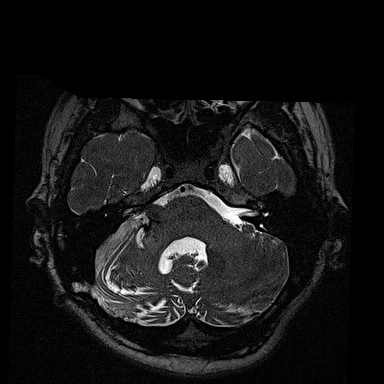
Routine MRI of the internal auditory meatuses and cerebellopontine angles, axial plane, 3 T, male patient. The patient's left is on the viewer's right.
T2-weighted 3D SPACE image, slice 30/56 from the bottom; slice spacing 0.5 mm.
FINDINGS:
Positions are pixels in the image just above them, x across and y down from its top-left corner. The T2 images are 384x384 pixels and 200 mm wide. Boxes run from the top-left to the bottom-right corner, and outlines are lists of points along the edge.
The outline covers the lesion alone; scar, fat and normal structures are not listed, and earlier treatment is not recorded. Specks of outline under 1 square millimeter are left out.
Vestibular schwannoma on the right, outline (133, 210), (137, 211), (141, 209), (146, 209), (147, 215), (153, 222), (160, 222), (160, 220), (162, 220), (163, 217), (165, 217), (165, 210), (159, 205), (150, 204), (146, 205), (145, 207), (135, 207), (135, 209). It measures 17 x 9.2 mm on this slice (longest diameter and the width at right angles to it). Compared with the bright fluid it appears gray.
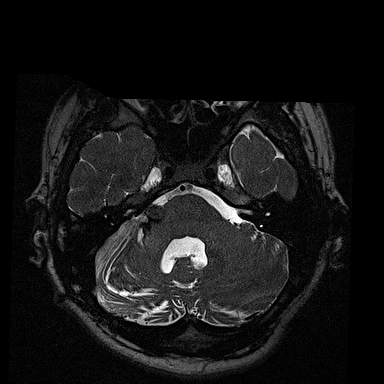
Slice 32 of 56.
Schwannoma, box [147, 205, 163, 220]. It measures 9.5 x 8.4 mm on this slice (longest diameter and the width at right angles to it).
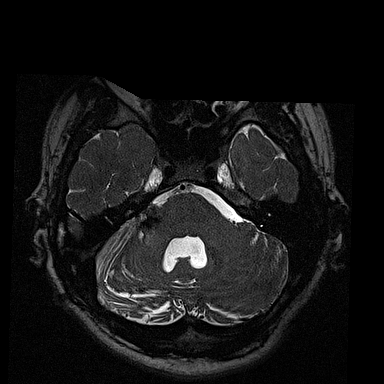
Slice 34 of 56.
Schwannoma, box [148, 206, 162, 219]. It measures 8.8 x 6.8 mm on this slice (longest diameter and the width at right angles to it). Its signal is lower than that of CSF on this sequence.
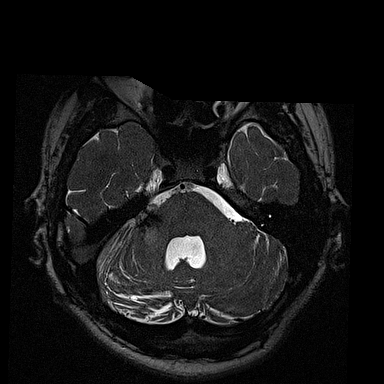
Slice 36 of 56.
Schwannoma, box [152, 208, 159, 215]. It measures 4.4 x 4.1 mm on this slice (longest diameter and the width at right angles to it).
Impression:
These levels pass through the upper part of the tumor, which is 12 mm tall in all.